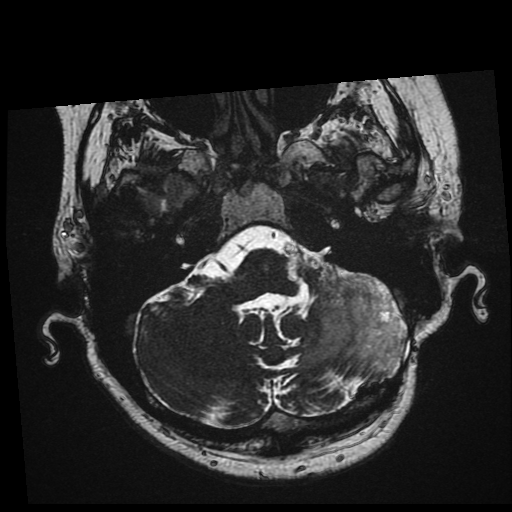
Routine clinical MRI of the inner ear region (axial, 1.5 T), woman; right side of the patient on the left.
Slice 29 of 72, heavily T2-weighted 3D FIESTA (0.5 mm spacing, numbered from below).
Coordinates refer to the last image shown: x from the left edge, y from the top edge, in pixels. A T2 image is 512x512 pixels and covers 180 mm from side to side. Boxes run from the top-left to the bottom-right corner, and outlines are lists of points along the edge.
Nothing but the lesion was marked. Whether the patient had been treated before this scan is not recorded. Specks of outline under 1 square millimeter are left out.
Left vestibular schwannoma: outline (309 252), (305 257), (305 263), (313 269), (320 268), (320 266), (323 263), (323 257), (316 252). On this slice it is 6.8 mm along its longest axis and 6.4 mm across.
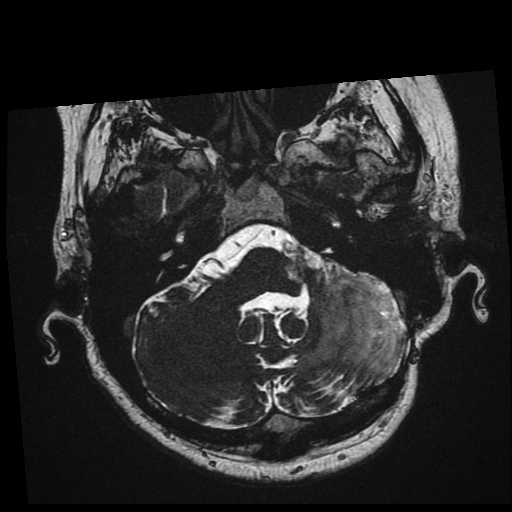
Slice 31 of 72.
Schwannoma, outline (306 250), (304 256), (305 256), (307 262), (309 263), (310 267), (312 269), (320 268), (322 266), (322 257), (319 255), (319 253), (314 252), (312 250). On this slice it is 8 mm along its longest axis and 5.5 mm across.
These levels pass through the lower part of a left vestibular schwannoma that spans 18 mm from bottom to top.